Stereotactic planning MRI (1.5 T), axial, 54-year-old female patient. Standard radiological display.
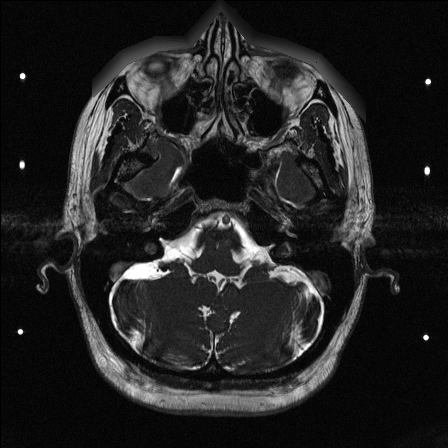
CISS image, slice 33/80 from the bottom; slice spacing 1.5 mm.
Findings:
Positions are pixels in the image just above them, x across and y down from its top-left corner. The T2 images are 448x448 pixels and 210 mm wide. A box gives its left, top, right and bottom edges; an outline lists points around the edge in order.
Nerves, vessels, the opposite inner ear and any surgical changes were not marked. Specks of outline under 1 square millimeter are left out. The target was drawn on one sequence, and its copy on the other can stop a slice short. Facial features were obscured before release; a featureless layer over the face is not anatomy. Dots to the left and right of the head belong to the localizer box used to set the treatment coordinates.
Cochlea on the left, box x1=286, y1=229, x2=297, y2=237.
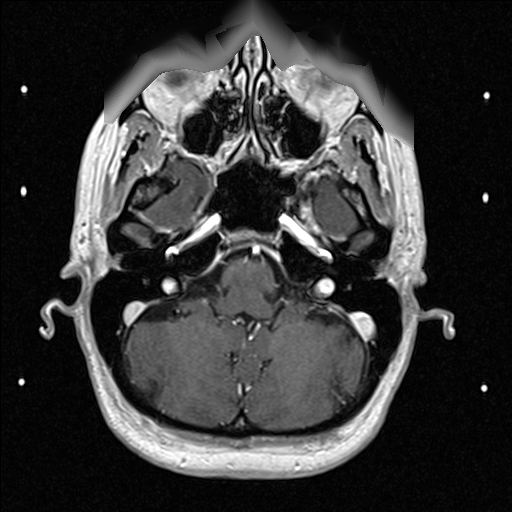
Contrast-enhanced T1-weighted image at about the same level (slice 48 of 120).
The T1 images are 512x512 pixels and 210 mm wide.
Cochlea on the left, box x1=324, y1=264, x2=338, y2=274.
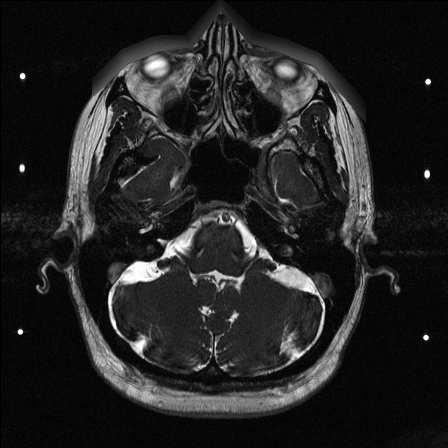
Next slice up, CISS (34 of 80).
Cochlea on the left, 2 parts, box x1=283, y1=227, x2=299, y2=238; box x1=289, y1=226, x2=295, y2=232.
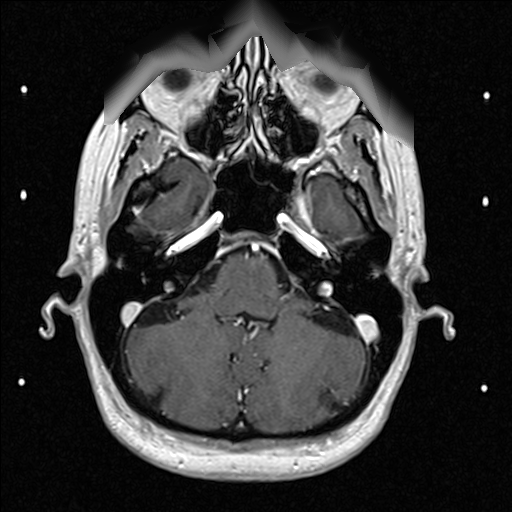
Contrast-enhanced T1-weighted image at about the same level (slice 49 of 120).
Vestibular schwannoma on the left, box x1=292, y1=275, x2=303, y2=285. It measures 5 x 3.6 mm on this slice (longest diameter and the width at right angles to it). This is the lowest slice with a tumor outline.
Cochlea on the left, box x1=322, y1=262, x2=339, y2=275.
Impression:
These levels pass through the lower part of the tumor, which is 10 mm tall in all.
The shortest distance from the tumor to the cochlea, over all slices, is 2.1 mm.